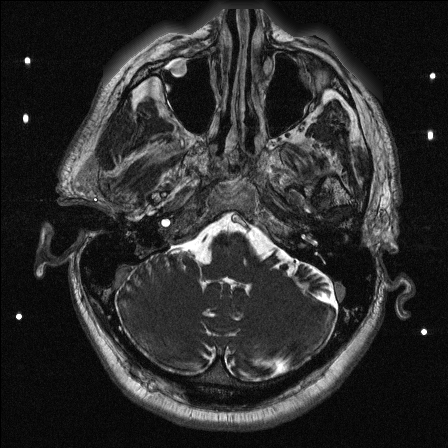
Axial MRI of the head at 1.5 T in a 54-year-old male patient, acquired for Gamma Knife radiosurgery planning. The patient's right is on the left of the image.
Thin-slice T2-weighted CISS image, slice 22/80 from the bottom; slice spacing 1.5 mm.
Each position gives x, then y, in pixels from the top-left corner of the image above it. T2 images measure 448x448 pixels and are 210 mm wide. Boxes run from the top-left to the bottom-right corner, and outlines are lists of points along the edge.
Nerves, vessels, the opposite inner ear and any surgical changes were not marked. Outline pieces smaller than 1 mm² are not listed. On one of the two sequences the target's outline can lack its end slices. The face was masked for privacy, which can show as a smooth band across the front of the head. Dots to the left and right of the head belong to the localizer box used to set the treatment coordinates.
Acoustic neuroma (vestibular schwannoma) on the left, box [279, 253, 290, 260]. On this slice it is 5.2 mm along its longest axis and 3.4 mm across.
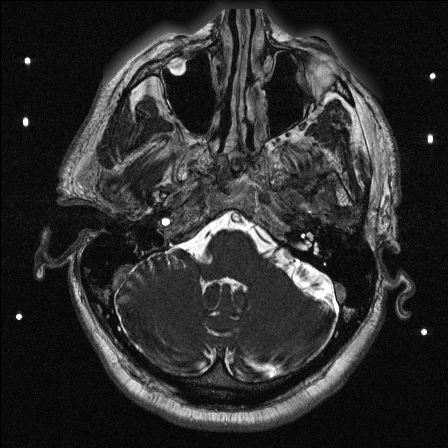
Slice 23 of 80, thin-slice T2-weighted CISS.
Tumor: 2 parts, outline (293, 258), (291, 261), (287, 262), (279, 261), (278, 260), (278, 255), (284, 248), (287, 249); box [293, 243, 306, 250].
The left cochlea: 2 parts, box [307, 232, 313, 240]; box [301, 234, 305, 238].
These levels pass through the lower part of a left acoustic neuroma (vestibular schwannoma) that spans 16 mm from bottom to top.
The shortest distance from the tumor to the cochlea, over all slices, is 1.5 mm.